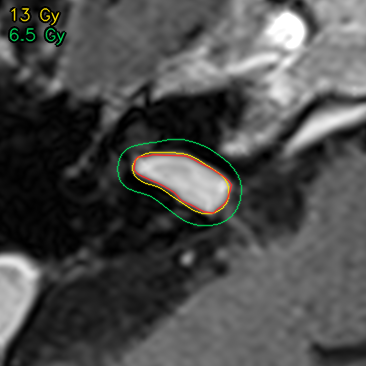
Gamma Knife treatment plan for a 69-year-old male patient, shown on enlarged axial MRI (50 mm across). The patient's right is on the left of the image.
T1-weighted with contrast, lower part of the target.
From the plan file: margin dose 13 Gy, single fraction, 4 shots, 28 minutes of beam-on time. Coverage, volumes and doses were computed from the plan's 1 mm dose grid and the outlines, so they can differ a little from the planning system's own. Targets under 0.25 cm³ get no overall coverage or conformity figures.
The red line is the outline of the target, a right vestibular schwannoma (acoustic neuroma). The yellow line is the prescription isodose, 13 Gy, and the green line is half of it, 6.5 Gy. Here practically all of the target lies within the prescription isodose.
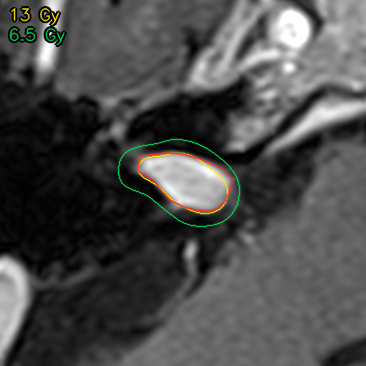
T1-weighted with contrast, largest cross-section of the target.
The prescription line covers about 92% of the target on this slice.
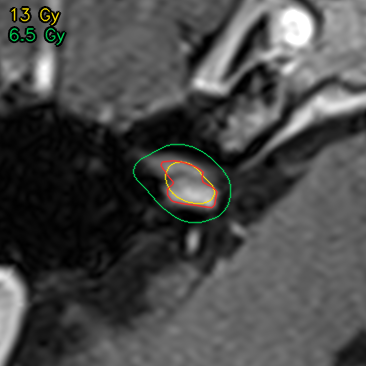
Upper level, T1-weighted with contrast.
On this slice about 82% of the target is inside the prescription isodose, and the rest lies outside it.
Target 0.29 cm³; prescription isodose volume 0.29 cm³; coverage ~92%; selectivity ~0.94; Paddick conformity index ~0.87; gradient index ~2.9; maximum dose ~28 Gy (prescription at the 46% isodose).